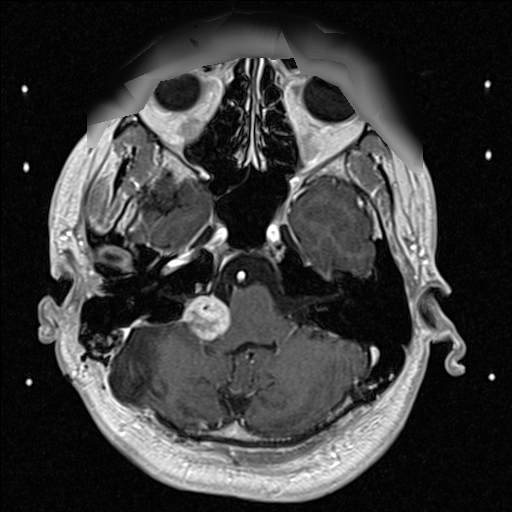
MRI through the posterior fossa, axial plane, 1.5 T. 33-year-old man; planning study for stereotactic radiosurgery. Anterior is up and the patient's left is on the viewer's right.
Contrast-enhanced T1-weighted 3D gradient-echo, slice 33 of 120 (counted upward, 1.5 mm apart).
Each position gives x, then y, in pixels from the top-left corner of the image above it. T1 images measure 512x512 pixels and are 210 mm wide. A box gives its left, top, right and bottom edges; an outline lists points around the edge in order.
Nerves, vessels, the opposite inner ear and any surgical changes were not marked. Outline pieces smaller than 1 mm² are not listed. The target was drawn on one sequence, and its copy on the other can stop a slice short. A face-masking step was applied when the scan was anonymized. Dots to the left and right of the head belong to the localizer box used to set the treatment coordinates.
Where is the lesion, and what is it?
On the patient's right side there is a vestibular schwannoma: outline [182, 317], [188, 304], [200, 296], [215, 297], [226, 305], [230, 312], [228, 328], [223, 335], [218, 336], [212, 340], [199, 338]. On this slice it is 20 mm along its longest axis and 19 mm across. It enhances and is brighter than brain.
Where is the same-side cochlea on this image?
Right cochlea: 2 parts, box left=143, top=290, right=152, bottom=293; box left=153, top=284, right=156, bottom=289.
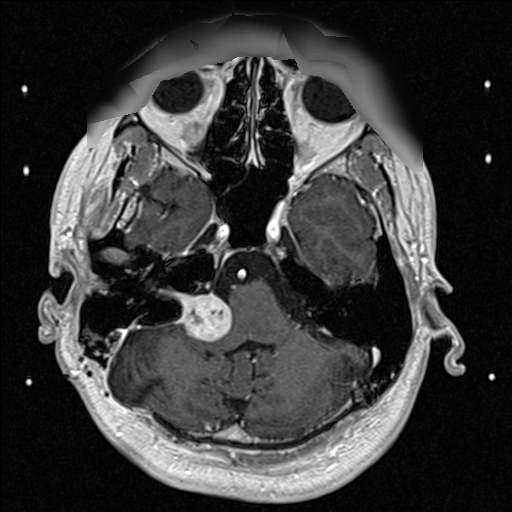
Contrast-enhanced T1-weighted 3D gradient-echo, one slice higher (34/120).
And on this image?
Tumor: outline [173, 292], [192, 296], [218, 297], [231, 311], [231, 325], [228, 333], [212, 342], [188, 335], [181, 317], [182, 305], [172, 294]. On this slice it is 28 mm along its longest axis and 20 mm across. It is bright after contrast.
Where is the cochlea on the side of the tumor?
Right cochlea: box left=152, top=282, right=158, bottom=290.
These levels pass through the lower part of the tumor, which is 22 mm tall in all.
The shortest distance from the tumor to the cochlea, over all slices, is 7 mm.